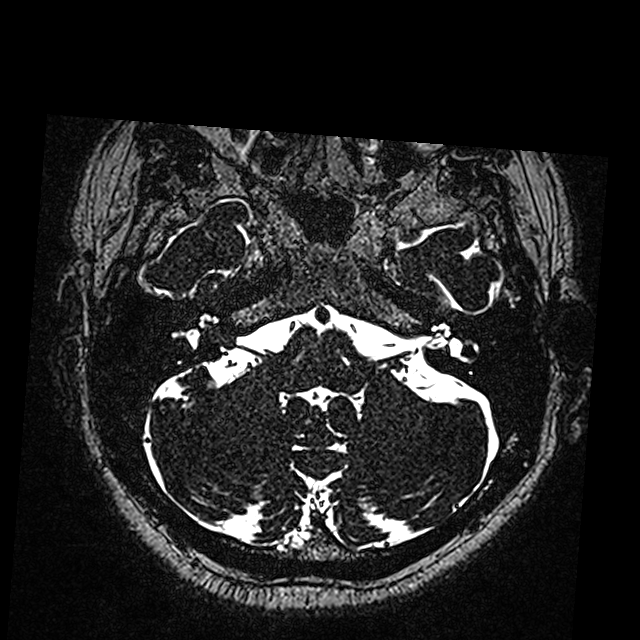
Axial MRI of the internal auditory canals at 1.5 T in a male patient, from routine clinical care. The patient's right is on the left of the image.
Slice 33 of 72, high-resolution T2-weighted (SPACE) (0.6 mm spacing, numbered from below).
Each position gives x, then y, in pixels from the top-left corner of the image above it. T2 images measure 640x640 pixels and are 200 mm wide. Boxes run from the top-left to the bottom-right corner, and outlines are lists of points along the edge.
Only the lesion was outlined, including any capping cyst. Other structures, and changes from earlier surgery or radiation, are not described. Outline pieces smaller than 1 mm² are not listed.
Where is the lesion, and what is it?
Vestibular schwannoma on the right, outline [207, 328], [207, 336], [211, 342], [218, 343], [218, 344], [224, 346], [226, 349], [234, 349], [234, 346], [236, 344], [236, 338], [234, 336], [228, 334], [219, 326], [212, 325]. On this slice it is 11 mm along its longest axis and 5.8 mm across. Its signal is lower than that of CSF on this sequence.
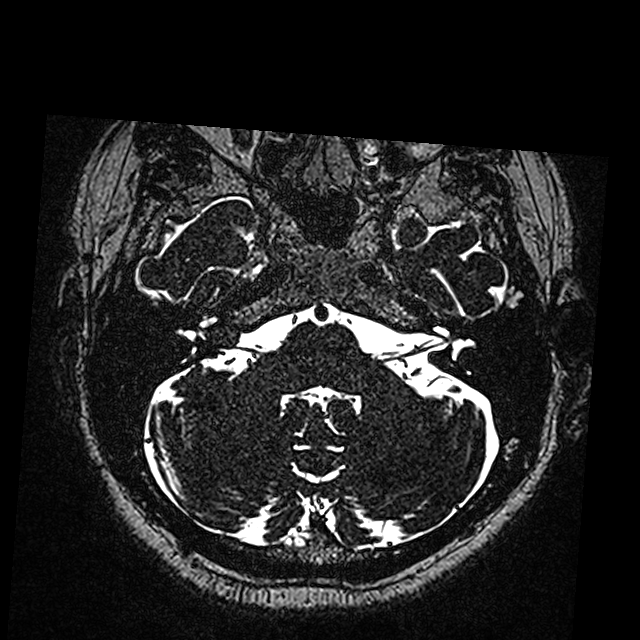
Slice 35 of 72, 1.2 mm higher.
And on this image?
Schwannoma, outline [208, 329], [207, 336], [208, 336], [208, 339], [210, 339], [212, 341], [212, 343], [218, 345], [219, 347], [223, 347], [223, 348], [236, 347], [236, 343], [239, 340], [239, 333], [232, 331], [229, 326], [214, 325], [213, 327]. On this slice it is 10 mm along its longest axis and 7.3 mm across.
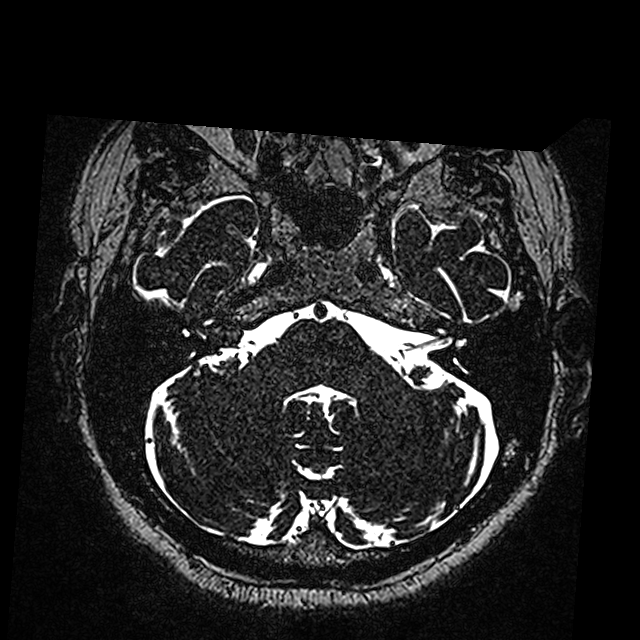
Slice 37 of 72, 1.2 mm higher.
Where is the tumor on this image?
Schwannoma, outline [216, 329], [217, 335], [219, 335], [223, 345], [230, 348], [236, 348], [239, 346], [242, 339], [242, 332], [240, 332], [234, 327], [228, 327], [228, 326], [221, 326]. On this slice it is 8.9 mm along its longest axis and 6.7 mm across.
These levels pass through the lower part of a right vestibular schwannoma that spans 6 mm from bottom to top.